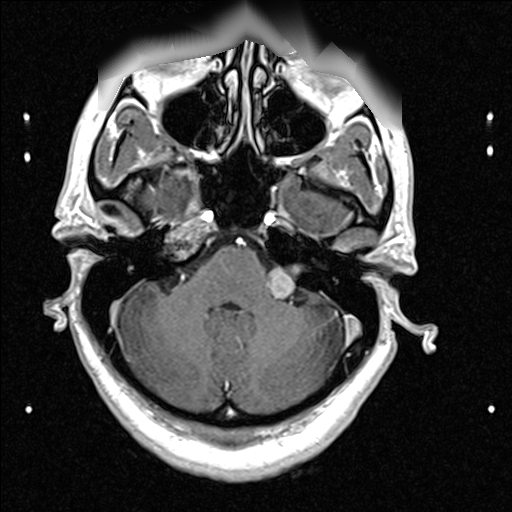
45-year-old woman. Axial 1.5 T MRI through the skull base and posterior fossa, done to plan Gamma Knife treatment; right side of the patient on the left.
Slice 31 of 120, post-gadolinium T1-weighted (1.5 mm spacing, numbered from below).
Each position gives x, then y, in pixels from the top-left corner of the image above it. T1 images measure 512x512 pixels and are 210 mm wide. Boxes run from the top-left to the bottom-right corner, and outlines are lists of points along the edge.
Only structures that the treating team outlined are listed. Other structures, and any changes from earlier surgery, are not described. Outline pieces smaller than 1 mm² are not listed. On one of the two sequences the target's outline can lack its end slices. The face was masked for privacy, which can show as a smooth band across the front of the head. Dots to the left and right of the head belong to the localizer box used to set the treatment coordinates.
Vestibular schwannoma on the left, 2 parts, box [269, 267, 295, 299]; box [291, 265, 300, 274]. It enhances strongly and fairly evenly.
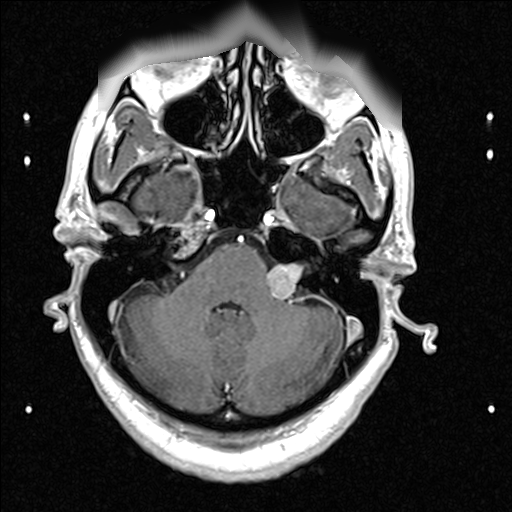
Next slice up, post-gadolinium T1-weighted (32 of 120).
Schwannoma, box [268, 264, 303, 299]. On this slice it is 17 mm along its longest axis and 13 mm across.
Largest axial size 17 x 13 mm, craniocaudal extent 14 mm, volume 1.1 cm³ (from the T1 outlines on all slices).